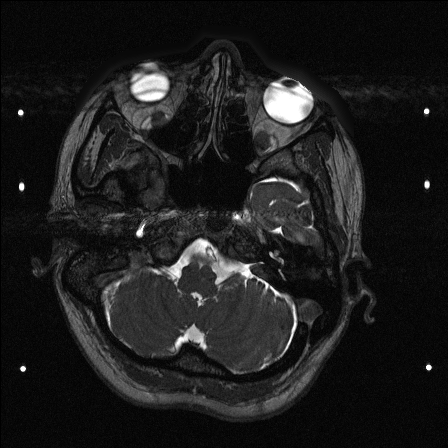
Axial MRI of the head at 1.5 T in a 41-year-old woman, acquired for Gamma Knife radiosurgery planning. The patient's right is on the left of the image.
High-resolution T2-weighted (CISS), slice 12 of 80 (counted upward, 1.5 mm apart).
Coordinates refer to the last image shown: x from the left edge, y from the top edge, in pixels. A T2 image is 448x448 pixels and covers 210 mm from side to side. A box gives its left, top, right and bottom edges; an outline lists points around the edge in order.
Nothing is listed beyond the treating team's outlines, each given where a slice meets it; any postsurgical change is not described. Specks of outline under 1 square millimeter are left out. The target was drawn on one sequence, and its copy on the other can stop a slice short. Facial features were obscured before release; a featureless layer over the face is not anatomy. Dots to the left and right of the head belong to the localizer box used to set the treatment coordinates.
This slice is below the outlined tumor.
Left cochlea: box {"left": 269, "top": 250, "right": 279, "bottom": 259}.
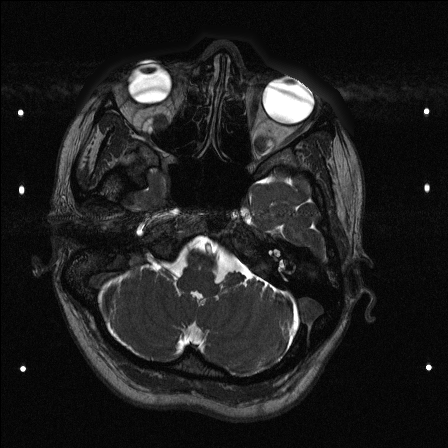
High-resolution T2-weighted (CISS), one slice higher (13/80).
This slice is below the outlined tumor.
Left cochlea: box {"left": 268, "top": 249, "right": 281, "bottom": 258}.
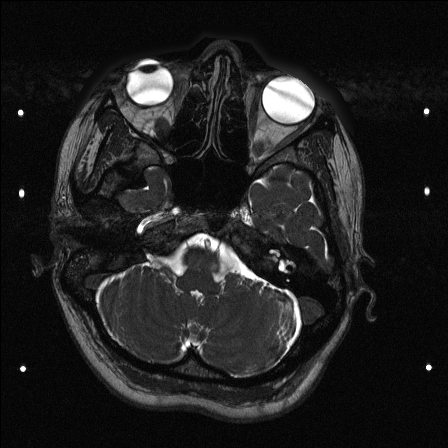
High-resolution T2-weighted (CISS), one slice higher (14/80).
Left cochlea: box {"left": 269, "top": 249, "right": 280, "bottom": 258}.
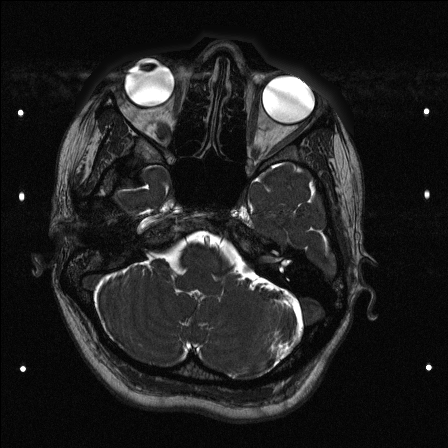
High-resolution T2-weighted (CISS), one slice higher (15/80).
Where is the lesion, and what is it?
On the patient's left side there is a vestibular schwannoma: outline [272,258], [272,261], [270,263], [257,262], [253,266], [253,271], [250,273], [245,273], [242,270], [242,264], [251,260], [256,260], [257,258], [269,257]. Longest in-plane diameter 15 mm, perpendicular width 5.6 mm. It is darker than the cerebrospinal fluid.
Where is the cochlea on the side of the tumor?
Left cochlea: box {"left": 271, "top": 250, "right": 280, "bottom": 255}.
These levels pass through the lower part of the tumor, which is 10 mm tall in all.
The shortest distance from the tumor to the cochlea, over all slices, is 1.9 mm.